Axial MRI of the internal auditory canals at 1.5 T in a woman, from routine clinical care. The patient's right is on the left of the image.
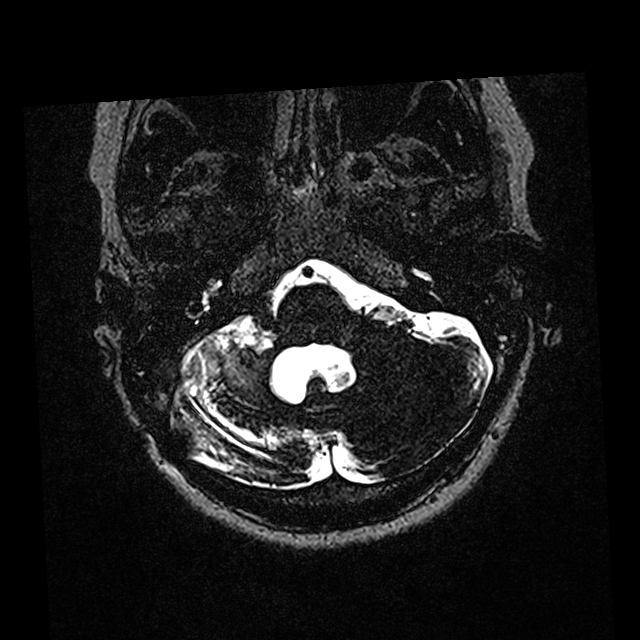
Heavily T2-weighted image, slice 28/72 from the bottom; slice spacing 0.6 mm.
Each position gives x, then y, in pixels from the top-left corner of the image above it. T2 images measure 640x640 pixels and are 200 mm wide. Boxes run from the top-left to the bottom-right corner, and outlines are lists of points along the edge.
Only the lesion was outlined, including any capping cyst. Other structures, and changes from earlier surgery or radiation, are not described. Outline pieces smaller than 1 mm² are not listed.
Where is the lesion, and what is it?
There is a right-sided acoustic neuroma (vestibular schwannoma), box {"x1": 236, "y1": 297, "x2": 274, "y2": 331}. Longest in-plane diameter 14 mm, perpendicular width 9.2 mm. Its signal is lower than that of CSF on this sequence.
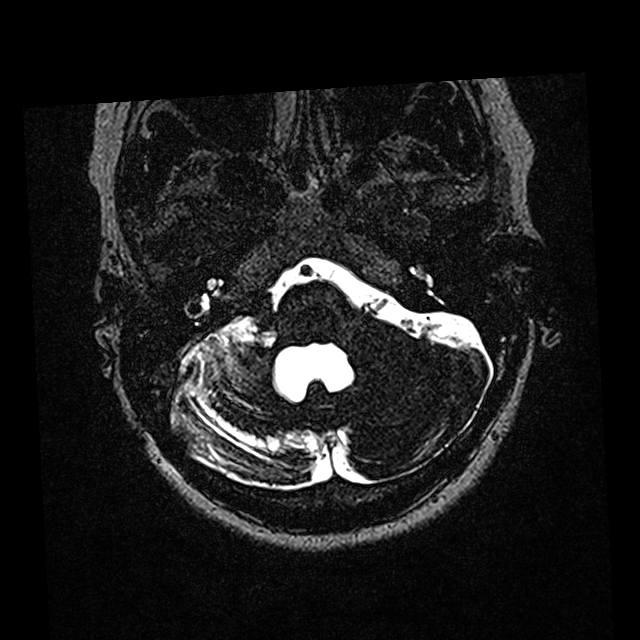
1.2 mm higher: slice 30/72.
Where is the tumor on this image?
The tumor on this image: box {"x1": 234, "y1": 292, "x2": 273, "y2": 330}. Longest in-plane diameter 14 mm, perpendicular width 11 mm.
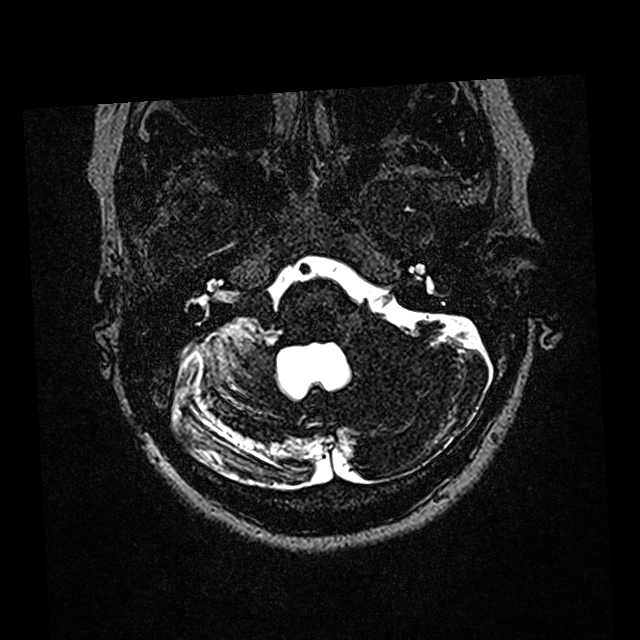
1.2 mm higher: slice 32/72.
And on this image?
The tumor on this image: box {"x1": 235, "y1": 290, "x2": 274, "y2": 330}. Longest in-plane diameter 14 mm, perpendicular width 11 mm. Its signal is lower than that of CSF on this sequence.
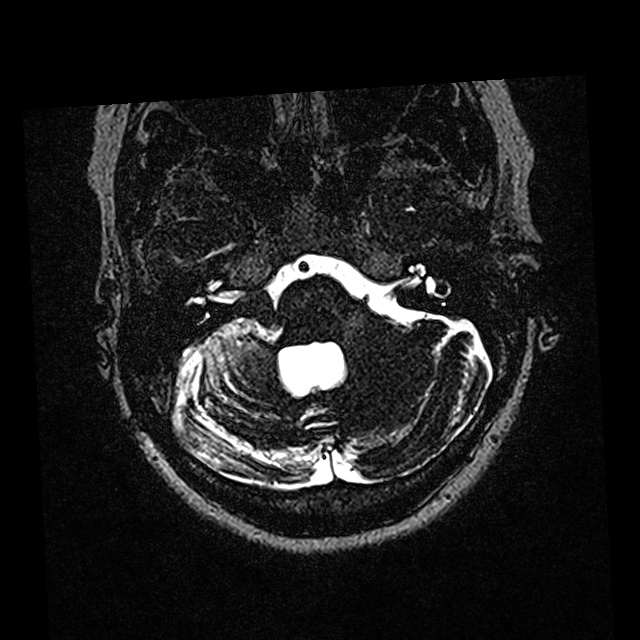
1.2 mm higher: slice 34/72.
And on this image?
The tumor on this image: box {"x1": 233, "y1": 289, "x2": 275, "y2": 327}. Longest in-plane diameter 14 mm, perpendicular width 11 mm.
These levels pass through the middle part of the tumor, which is 19 mm tall in all.